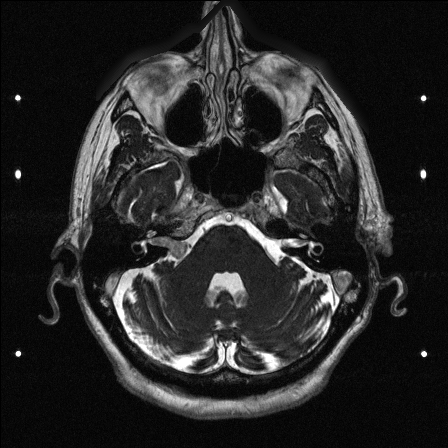
73-year-old female patient. Axial 1.5 T MRI through the skull base and posterior fossa, done to plan Gamma Knife treatment; right side of the patient on the left.
Heavily T2-weighted 3D CISS image, slice 40/80 from the bottom; slice spacing 1.5 mm.
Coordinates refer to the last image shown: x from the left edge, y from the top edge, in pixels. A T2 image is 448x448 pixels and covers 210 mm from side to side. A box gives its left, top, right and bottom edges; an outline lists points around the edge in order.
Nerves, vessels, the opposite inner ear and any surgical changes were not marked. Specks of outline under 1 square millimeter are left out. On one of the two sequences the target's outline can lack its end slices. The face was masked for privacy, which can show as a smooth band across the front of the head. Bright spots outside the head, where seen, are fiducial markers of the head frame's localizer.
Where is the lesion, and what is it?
Right vestibular schwannoma (acoustic neuroma): outline (186 254), (182 258), (177 259), (172 255), (166 247), (153 245), (152 240), (157 237), (165 237), (177 241), (184 242), (187 244). It measures 17 x 8.7 mm on this slice (longest diameter and the width at right angles to it). Its signal is lower than that of CSF on this sequence.
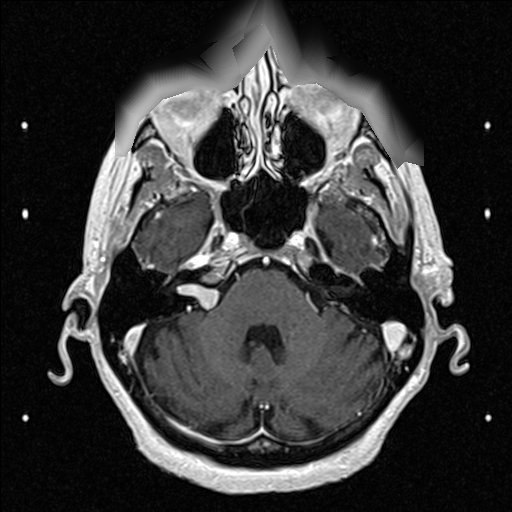
Nearly the same level, contrast-enhanced T1-weighted, slice 36/120.
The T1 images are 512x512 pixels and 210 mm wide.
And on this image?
Schwannoma, outline (177 287), (183 285), (195 285), (208 289), (216 290), (219 293), (218 300), (214 306), (209 310), (207 309), (201 305), (199 300), (195 297), (179 294), (177 289). It measures 17 x 9.7 mm on this slice (longest diameter and the width at right angles to it). Enhancement is strong and mostly uniform.
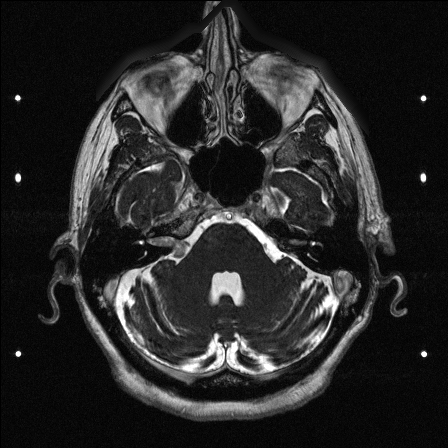
Slice 41 of 80, heavily T2-weighted 3D CISS.
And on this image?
Schwannoma, outline (185 255), (180 258), (176 257), (174 256), (173 248), (168 246), (155 244), (152 243), (152 239), (166 237), (183 241), (187 244). It measures 17 x 8.3 mm on this slice (longest diameter and the width at right angles to it). Its signal is lower than that of CSF on this sequence.
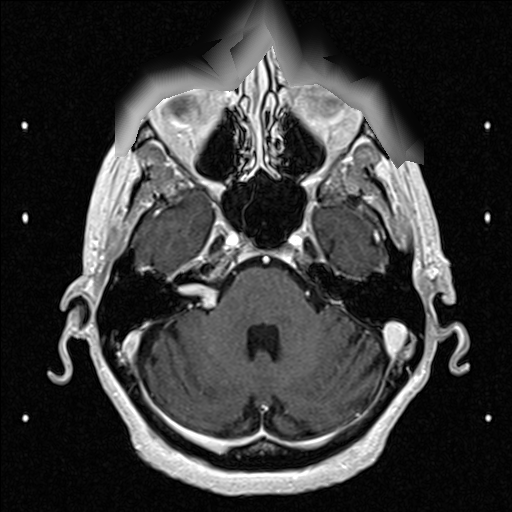
Nearly the same level, contrast-enhanced T1-weighted, slice 37/120.
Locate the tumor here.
Schwannoma, outline (179 288), (193 284), (201 285), (217 292), (215 306), (211 308), (205 307), (203 305), (203 296), (198 294), (183 293), (179 291). It measures 17 x 8 mm on this slice (longest diameter and the width at right angles to it).
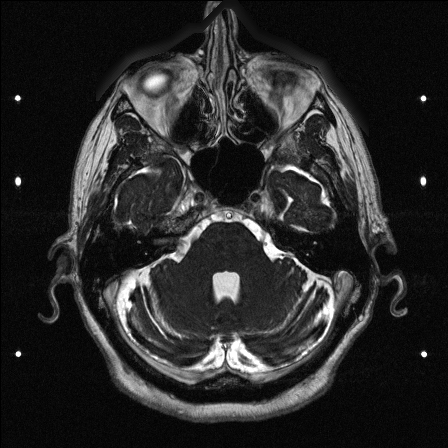
Slice 42 of 80, heavily T2-weighted 3D CISS.
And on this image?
Schwannoma, box {"x1": 171, "y1": 242, "x2": 183, "y2": 255}. It measures 7.5 x 3.7 mm on this slice (longest diameter and the width at right angles to it).
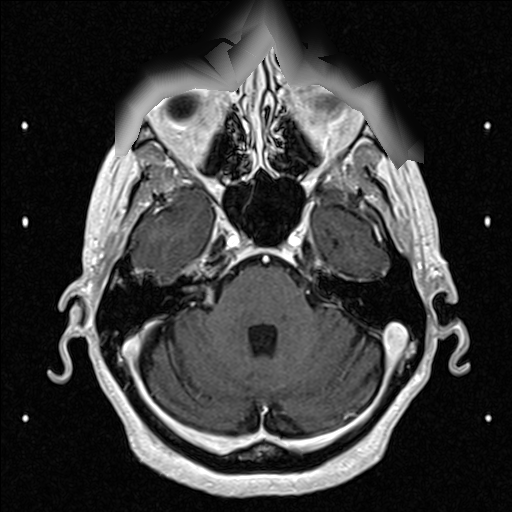
Nearly the same level, contrast-enhanced T1-weighted, slice 38/120.
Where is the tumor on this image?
Schwannoma, box {"x1": 204, "y1": 288, "x2": 214, "y2": 304}. It measures 6.7 x 4.8 mm on this slice (longest diameter and the width at right angles to it). It is bright after contrast. This is the highest slice with a tumor outline.
Largest axial size 17 x 9.7 mm, craniocaudal extent 9 mm, volume 0.52 cm³ (from the T1 outlines on all slices).